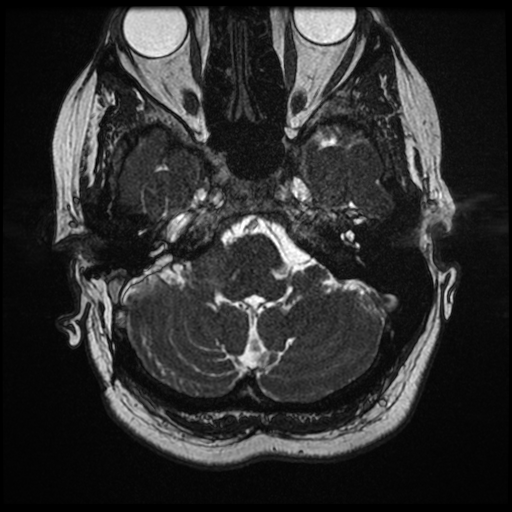
Axial 1.5 T MRI through the temporal bones and posterior fossa of a woman; standard radiological display.
Heavily T2-weighted 3D FIESTA, slice 52 of 116 (counted upward, 0.5 mm apart).
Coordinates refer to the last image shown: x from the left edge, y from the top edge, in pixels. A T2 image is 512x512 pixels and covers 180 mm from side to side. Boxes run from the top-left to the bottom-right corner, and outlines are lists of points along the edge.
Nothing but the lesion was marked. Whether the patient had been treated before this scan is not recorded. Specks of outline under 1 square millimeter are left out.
There is a right-sided acoustic neuroma (vestibular schwannoma), outline (221,240), (215,242), (212,248), (206,254), (202,255), (192,263), (192,268), (195,272), (196,277), (204,280), (210,280), (218,277), (225,271), (227,254), (224,244). On this slice it is 16 mm along its longest axis and 11 mm across. Compared with the bright fluid it appears gray.
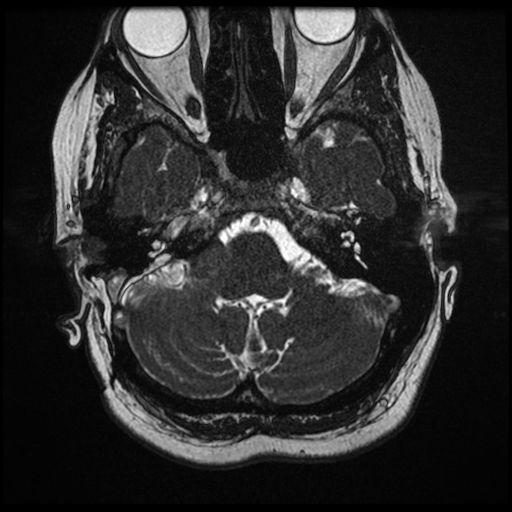
Slice 54 of 116.
Tumor: outline (218,238), (214,238), (208,246), (200,252), (194,254), (191,258), (191,270), (193,271), (193,274), (199,279), (209,280), (215,278), (224,272), (229,266), (230,257), (222,242). On this slice it is 16 mm along its longest axis and 13 mm across.
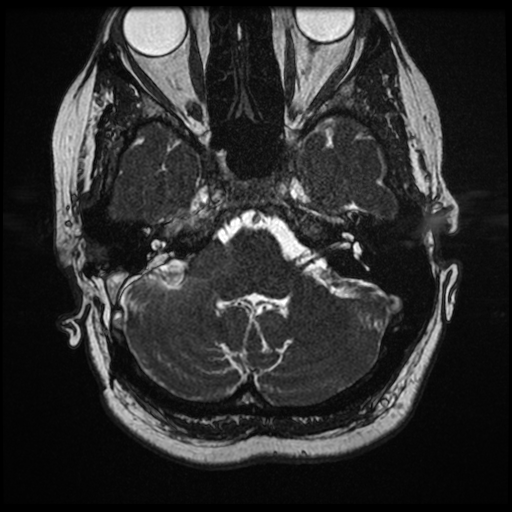
Slice 56 of 116.
Tumor: outline (220,240), (215,239), (201,250), (189,255), (187,259), (187,272), (192,277), (213,277), (225,269), (225,267), (230,263), (230,256). On this slice it is 16 mm along its longest axis and 13 mm across.
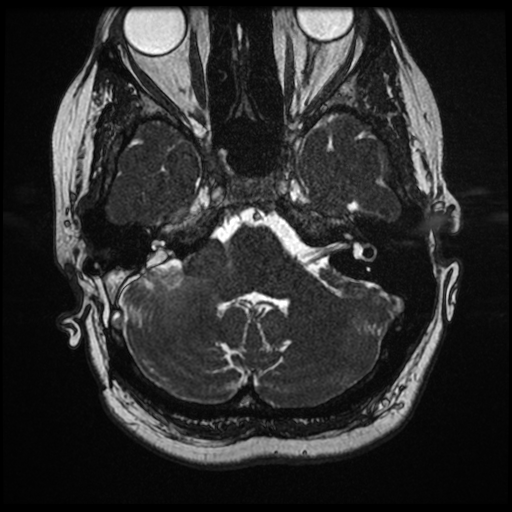
Slice 58 of 116.
Tumor: outline (221,241), (218,239), (207,241), (199,250), (187,255), (183,260), (183,273), (191,277), (217,276), (226,264), (226,254). On this slice it is 17 mm along its longest axis and 12 mm across. Compared with the bright fluid it appears gray.
These levels pass through the lower part of a right acoustic neuroma (vestibular schwannoma) that spans 18 mm from bottom to top.